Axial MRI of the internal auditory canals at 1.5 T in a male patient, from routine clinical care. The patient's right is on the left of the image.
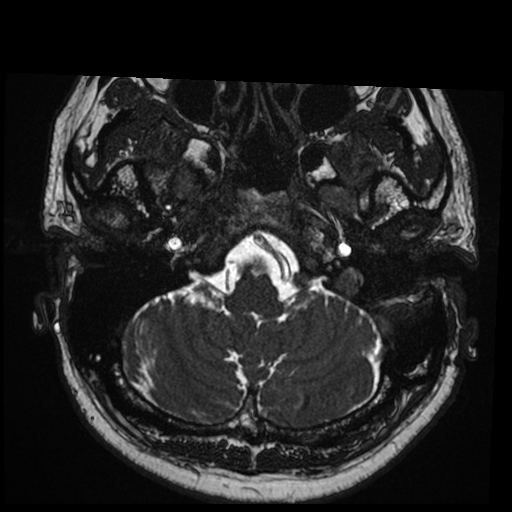
Slice 43 of 116, high-resolution T2-weighted (FIESTA) (0.5 mm spacing, numbered from below).
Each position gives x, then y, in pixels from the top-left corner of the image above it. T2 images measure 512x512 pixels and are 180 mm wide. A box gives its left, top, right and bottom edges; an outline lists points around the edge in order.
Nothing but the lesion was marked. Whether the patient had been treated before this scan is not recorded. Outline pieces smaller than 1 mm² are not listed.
On the patient's left side there is an acoustic neuroma (vestibular schwannoma): box (x1=293 y1=274 x2=311 y2=287). On this slice it is 7 mm along its longest axis and 5 mm across.
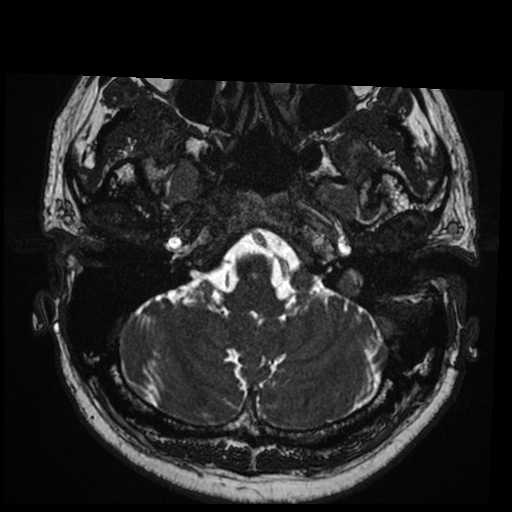
1 mm higher: slice 45/116.
Tumor: outline (293,271), (293,274), (291,277), (291,285), (293,286), (293,288), (296,288), (298,290), (309,290), (311,288), (311,284), (312,284), (311,275), (308,275), (304,271), (304,269), (297,269), (296,271). On this slice it is 8.7 mm along its longest axis and 7.7 mm across. Compared with the bright fluid it appears gray.
These levels pass through the lower part of the tumor, which is 16 mm tall in all.